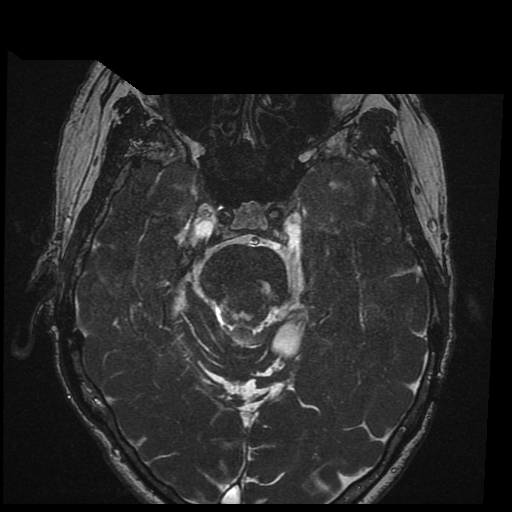
Routine MRI of the internal auditory meatuses and cerebellopontine angles, axial plane, 1.5 T, woman. The patient's left is on the viewer's right.
High-resolution T2-weighted (FIESTA) image, slice 64/72 from the bottom; slice spacing 0.5 mm.
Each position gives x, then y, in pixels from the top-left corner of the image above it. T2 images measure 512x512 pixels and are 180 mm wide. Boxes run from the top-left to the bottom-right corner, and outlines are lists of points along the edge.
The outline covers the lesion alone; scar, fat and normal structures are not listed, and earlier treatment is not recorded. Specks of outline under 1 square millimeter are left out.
Vestibular schwannoma on the left, outline [290,324], [287,324], [284,328], [280,329], [275,334], [273,341], [272,341], [273,348], [278,350], [282,355], [292,354], [295,347], [299,344], [300,338], [302,336], [302,331], [298,330], [293,325], [290,325]. Longest in-plane diameter 12 mm, perpendicular width 9.9 mm.
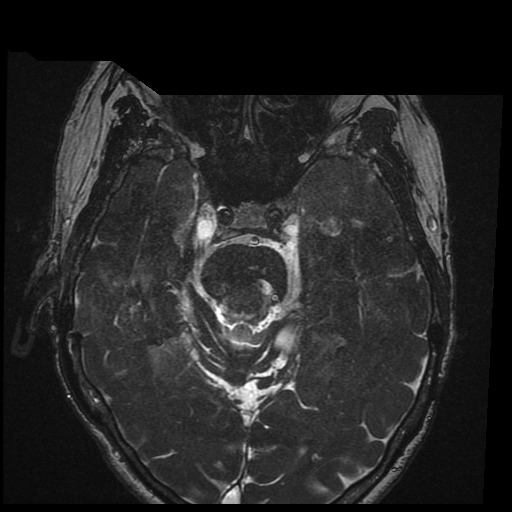
1 mm higher: slice 66/72.
Tumor: outline [284,327], [277,336], [276,345], [277,346], [289,347], [294,340], [294,335], [292,334], [292,331], [290,330], [289,327]. Longest in-plane diameter 7.8 mm, perpendicular width 5.9 mm.
These levels pass through the upper part of the tumor, which is 30 mm tall in all.